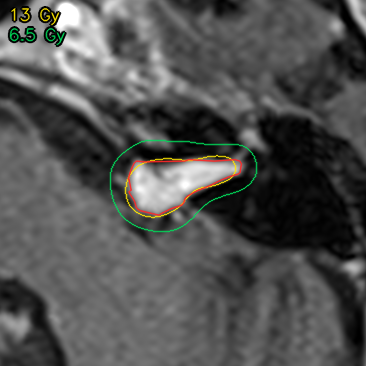
Radiosurgery plan review: outlines and dose lines on magnified axial MRI, field 50 mm wide, radiological orientation. 67-year-old female patient.
Contrast-enhanced T1-weighted, largest cross-section of the target.
Findings:
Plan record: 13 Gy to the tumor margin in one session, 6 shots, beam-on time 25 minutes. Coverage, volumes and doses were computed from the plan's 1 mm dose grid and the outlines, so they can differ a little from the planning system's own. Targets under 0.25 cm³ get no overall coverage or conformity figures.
Red: the target, a left vestibular schwannoma. Yellow: the 13 Gy prescription isodose line. Green: the 6.5 Gy line, half the prescription. On this slice about 96% of the target is inside the prescription isodose.
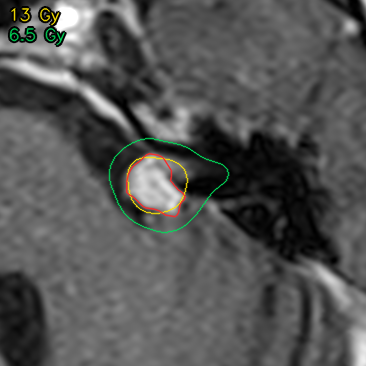
Contrast-enhanced T1-weighted, upper part of the target.
On this slice about 94% of the target is inside the prescription isodose.
Impression:
Target 0.37 cm³; prescription isodose volume 0.41 cm³; coverage ~93%; selectivity ~0.83; Paddick conformity index ~0.77; gradient index ~3.4; maximum dose ~26 Gy (prescription at the 50% isodose).